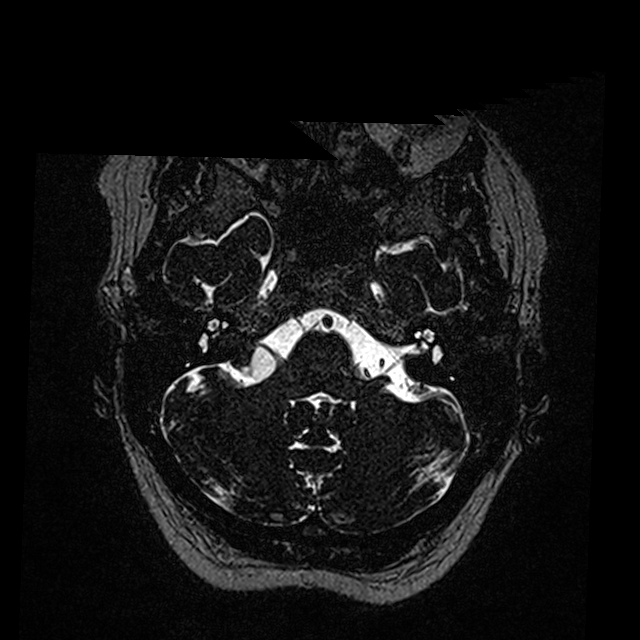
Routine MRI of the internal auditory meatuses and cerebellopontine angles, axial plane, 1.5 T, woman. The patient's left is on the viewer's right. The slices are somewhat oblique; heights and depths follow the stack.
Slice 29 of 72, heavily T2-weighted (0.6 mm spacing, numbered from below).
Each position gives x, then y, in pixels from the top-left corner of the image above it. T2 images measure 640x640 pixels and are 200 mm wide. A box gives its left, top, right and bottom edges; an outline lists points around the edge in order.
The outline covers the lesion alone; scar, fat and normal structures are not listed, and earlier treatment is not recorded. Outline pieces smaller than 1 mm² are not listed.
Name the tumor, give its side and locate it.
Vestibular schwannoma on the right, outline (219, 340), (219, 349), (227, 357), (230, 365), (238, 374), (249, 378), (253, 382), (265, 381), (277, 368), (276, 356), (271, 348), (257, 345), (237, 334), (224, 335). Longest in-plane diameter 20 mm, perpendicular width 12 mm.
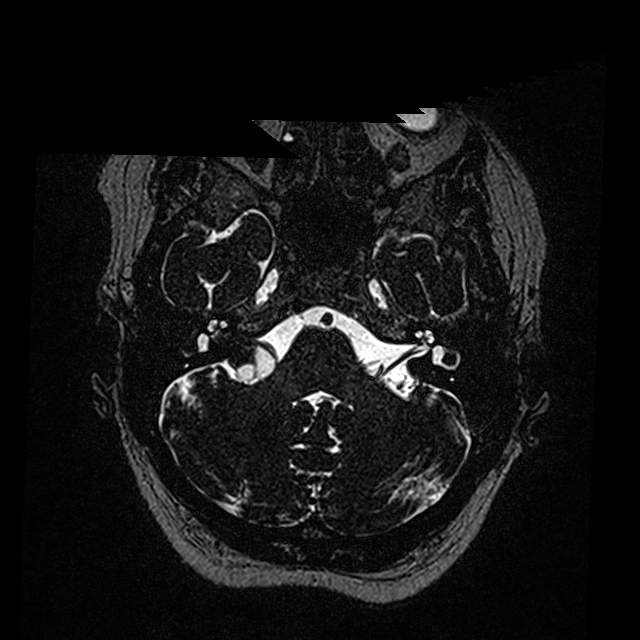
Slice 31 of 72.
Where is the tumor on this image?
Schwannoma, outline (217, 336), (216, 343), (226, 354), (226, 367), (230, 375), (239, 382), (255, 385), (267, 378), (275, 369), (277, 357), (266, 344), (248, 336), (220, 333). Longest in-plane diameter 21 mm, perpendicular width 14 mm.
These levels pass through the lower part of a right vestibular schwannoma that spans 17 mm from bottom to top.